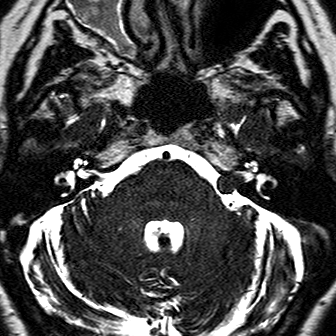
Axial MRI of the internal auditory canals at 1.5 T in a female patient, from routine clinical care. The patient's right is on the left of the image. The plane is angled, so extents across slices are measured along the stack.
Slice 19 of 40, high-resolution T2-weighted (DRIVE) (0.7 mm spacing, numbered from below).
Findings:
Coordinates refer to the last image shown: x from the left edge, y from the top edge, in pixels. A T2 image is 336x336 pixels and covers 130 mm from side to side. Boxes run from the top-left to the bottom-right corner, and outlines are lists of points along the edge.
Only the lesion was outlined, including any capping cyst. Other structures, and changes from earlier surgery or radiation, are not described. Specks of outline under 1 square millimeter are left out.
On the patient's left side there is a vestibular schwannoma: outline (x=244, y=177), (x=241, y=177), (x=240, y=174), (x=220, y=175), (x=220, y=177), (x=217, y=180), (x=217, y=190), (x=218, y=190), (x=218, y=192), (x=220, y=192), (x=221, y=194), (x=232, y=194), (x=234, y=192), (x=234, y=187), (x=239, y=184), (x=242, y=184), (x=244, y=182). It measures 12 x 8.6 mm on this slice (longest diameter and the width at right angles to it). Its signal is lower than that of CSF on this sequence.
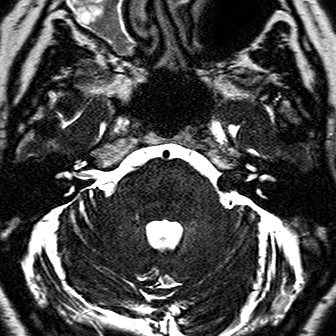
Slice 21 of 40, 1.4 mm higher.
Schwannoma, outline (x=247, y=172), (x=236, y=171), (x=236, y=172), (x=223, y=173), (x=217, y=179), (x=216, y=185), (x=221, y=192), (x=231, y=193), (x=239, y=182), (x=241, y=182), (x=242, y=180), (x=247, y=178), (x=247, y=176), (x=248, y=176). It measures 13 x 8.3 mm on this slice (longest diameter and the width at right angles to it). Its signal is lower than that of CSF on this sequence.
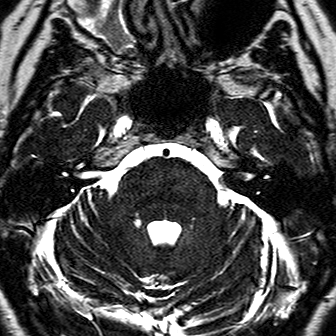
Slice 23 of 40, 1.4 mm higher.
Schwannoma, outline (x=219, y=188), (x=222, y=188), (x=222, y=189), (x=229, y=188), (x=230, y=186), (x=234, y=186), (x=234, y=185), (x=237, y=185), (x=238, y=183), (x=242, y=183), (x=245, y=181), (x=246, y=176), (x=243, y=174), (x=240, y=174), (x=240, y=173), (x=225, y=173), (x=219, y=178). It measures 11 x 6.1 mm on this slice (longest diameter and the width at right angles to it).
IMPRESSION:
Left vestibular schwannoma, 13 x 8.3 mm at its widest on T2, 7 mm craniocaudally; volume 0.32 cm³.